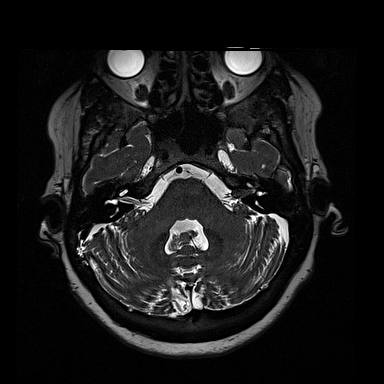
Routine MRI of the internal auditory meatuses and cerebellopontine angles, axial plane, 3 T, woman. The patient's left is on the viewer's right.
Slice 31 of 60, high-resolution T2-weighted (SPACE) (0.5 mm spacing, numbered from below).
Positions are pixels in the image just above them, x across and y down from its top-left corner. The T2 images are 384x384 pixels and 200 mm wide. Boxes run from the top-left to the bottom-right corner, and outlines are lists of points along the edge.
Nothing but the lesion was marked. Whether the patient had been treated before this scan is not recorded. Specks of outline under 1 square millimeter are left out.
There is a left-sided vestibular schwannoma, box x1=231, y1=188, x2=256, y2=199. Longest in-plane diameter 13 mm, perpendicular width 5.2 mm. Its signal is lower than that of CSF on this sequence.
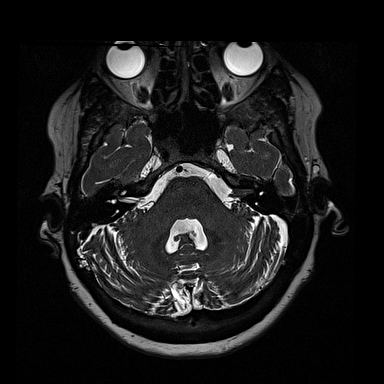
Slice 33 of 60, 1 mm higher.
The tumor on this image: box x1=230, y1=189, x2=254, y2=197. Longest in-plane diameter 13 mm, perpendicular width 5.3 mm.
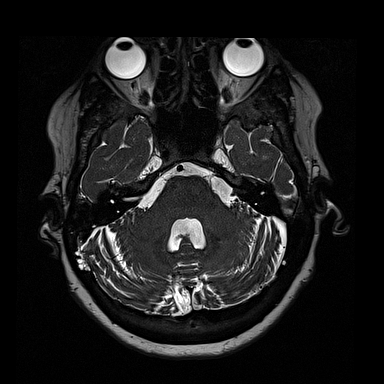
Slice 35 of 60, 1 mm higher.
The tumor on this image: box x1=231, y1=189, x2=246, y2=196. Longest in-plane diameter 8.2 mm, perpendicular width 4 mm.
These levels pass through the upper part of the tumor, which is 6 mm tall in all.